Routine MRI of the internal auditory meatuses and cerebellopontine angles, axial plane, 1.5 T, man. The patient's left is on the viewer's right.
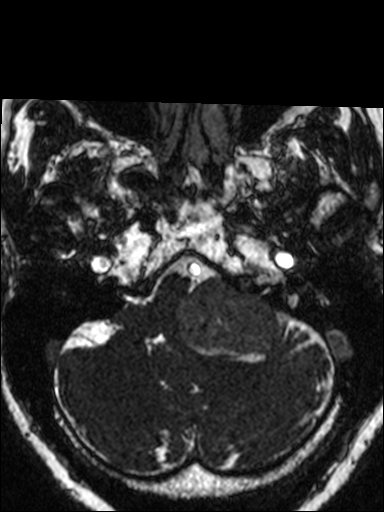
Heavily T2-weighted 3D CISS, slice 39 of 88 (counted upward, 0.7 mm apart).
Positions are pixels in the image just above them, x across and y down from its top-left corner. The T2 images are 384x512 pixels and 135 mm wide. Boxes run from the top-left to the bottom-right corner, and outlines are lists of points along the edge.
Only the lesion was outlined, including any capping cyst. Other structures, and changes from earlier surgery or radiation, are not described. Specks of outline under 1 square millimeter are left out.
On the patient's left side there is a vestibular schwannoma: box left=175, top=277, right=280, bottom=361. Longest in-plane diameter 38 mm, perpendicular width 28 mm. Compared with the bright fluid it appears gray.
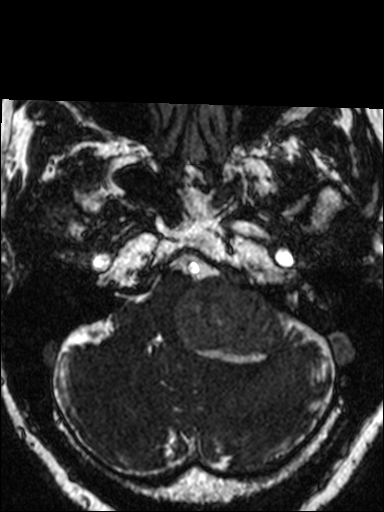
1.4 mm higher: slice 41/88.
Schwannoma, box left=175, top=277, right=284, bottom=363. Longest in-plane diameter 40 mm, perpendicular width 28 mm.
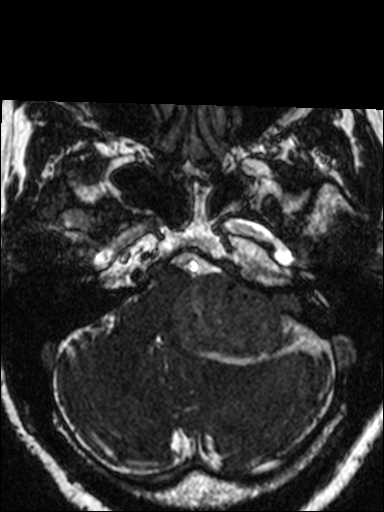
1.4 mm higher: slice 43/88.
Schwannoma, box left=171, top=273, right=300, bottom=365. Longest in-plane diameter 46 mm, perpendicular width 34 mm. Compared with the bright fluid it appears gray.
These levels pass through the lower part of the tumor, which is 43 mm tall in all.